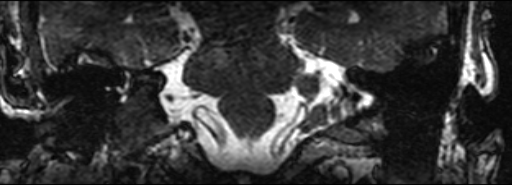
Routine clinical MRI of the inner ear region (coronal, 1.5 T), female patient; right side of the patient on the left. The plane is angled, so extents across slices are measured along the stack. The slices were reformatted from a 3D acquisition.
Thin-slice T2-weighted, slice 28 of 38 (counted from the front, 0.8 mm apart).
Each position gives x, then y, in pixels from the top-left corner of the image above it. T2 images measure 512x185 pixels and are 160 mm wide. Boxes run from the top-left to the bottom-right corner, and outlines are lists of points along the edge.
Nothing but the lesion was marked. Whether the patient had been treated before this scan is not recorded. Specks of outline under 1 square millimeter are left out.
On the patient's left side there is a vestibular schwannoma (acoustic neuroma): outline (296,75), (296,78), (293,80), (293,85), (294,85), (294,87), (296,87), (297,91), (303,95), (314,96), (314,94), (316,92), (316,86), (318,84), (317,79), (315,79), (313,77), (313,75). On this slice it is 8.6 mm along its longest axis and 7.1 mm across.
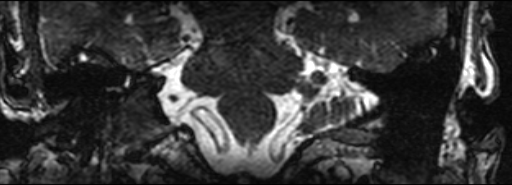
Slice 29 of 38.
The tumor on this image: box (x1=298 y1=85 x2=312 y2=93). On this slice it is 5 mm along its longest axis and 3.4 mm across.
These levels pass through the back part of the tumor, which measures 16 mm from front to back in all.